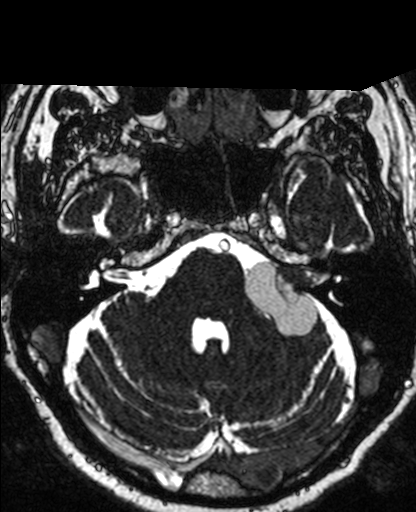
Routine MRI of the internal auditory meatuses and cerebellopontine angles, axial plane, 1.5 T, male patient. The patient's left is on the viewer's right.
Slice 38 of 64, thin-slice T2-weighted CISS (0.7 mm spacing, numbered from below).
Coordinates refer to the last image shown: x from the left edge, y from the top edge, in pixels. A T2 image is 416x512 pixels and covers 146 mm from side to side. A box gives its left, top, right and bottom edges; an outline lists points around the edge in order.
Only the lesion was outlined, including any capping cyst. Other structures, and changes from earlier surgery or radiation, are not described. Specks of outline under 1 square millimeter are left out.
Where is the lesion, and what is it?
There is a left-sided vestibular schwannoma, outline [252, 265], [245, 274], [245, 289], [254, 300], [256, 308], [269, 318], [279, 335], [299, 338], [311, 332], [318, 324], [319, 315], [306, 291], [319, 279], [311, 272], [290, 269], [277, 262]. It measures 31 x 24 mm on this slice (longest diameter and the width at right angles to it). Its signal is lower than that of CSF on this sequence.
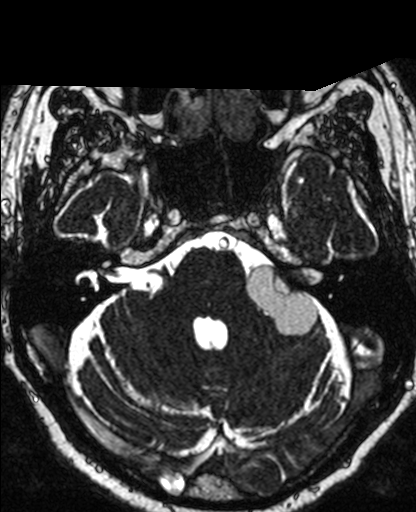
Slice 40 of 64.
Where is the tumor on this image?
Tumor: 2 parts, outline [254, 266], [247, 276], [248, 296], [265, 314], [274, 331], [289, 339], [309, 336], [320, 320], [317, 305], [309, 296], [292, 291], [272, 266]; box left=293, top=272, right=312, bottom=282.
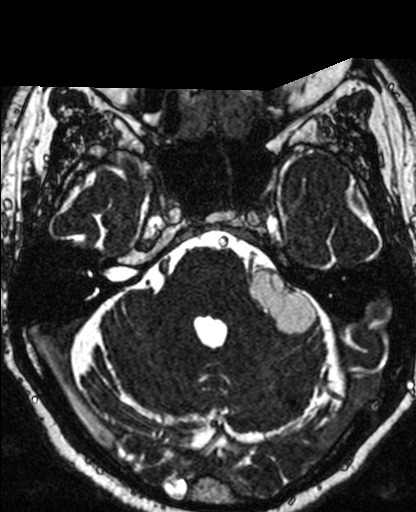
Slice 42 of 64.
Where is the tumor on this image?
Tumor: outline [258, 267], [253, 274], [250, 289], [253, 300], [265, 318], [281, 334], [288, 336], [308, 334], [317, 319], [315, 307], [302, 290], [287, 284], [275, 270]. It measures 29 x 17 mm on this slice (longest diameter and the width at right angles to it).
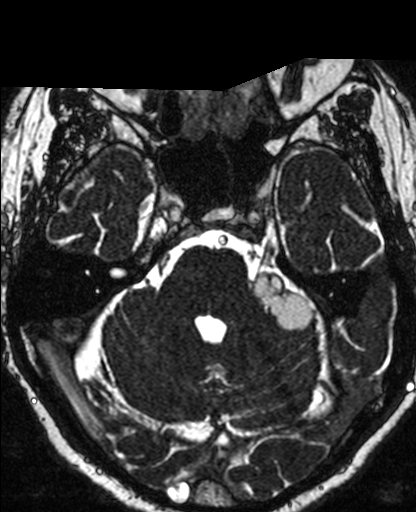
Slice 44 of 64.
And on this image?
Tumor: outline [260, 273], [255, 280], [253, 295], [267, 317], [278, 327], [285, 330], [300, 330], [307, 327], [314, 319], [314, 312], [308, 300], [299, 293], [288, 289], [284, 280], [277, 273]. It measures 25 x 15 mm on this slice (longest diameter and the width at right angles to it).
These levels pass through the upper part of the tumor, which is 22 mm tall in all.